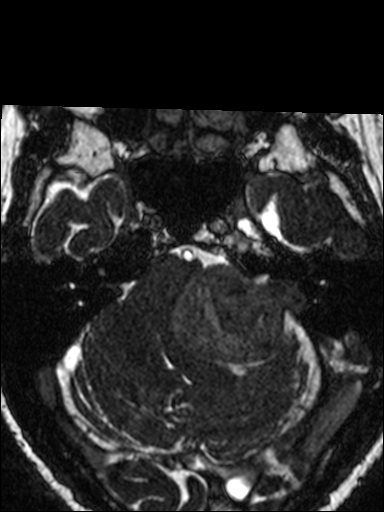
Routine clinical MRI of the inner ear region (axial, 1.5 T), man; right side of the patient on the left.
Heavily T2-weighted 3D CISS image, slice 55/88 from the bottom; slice spacing 0.7 mm.
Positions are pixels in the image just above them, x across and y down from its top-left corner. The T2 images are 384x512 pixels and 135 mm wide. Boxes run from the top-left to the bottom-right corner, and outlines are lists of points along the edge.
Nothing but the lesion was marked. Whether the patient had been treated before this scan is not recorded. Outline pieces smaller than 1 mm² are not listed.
Vestibular schwannoma on the left, box {"left": 171, "top": 264, "right": 306, "bottom": 374}. It measures 49 x 40 mm on this slice (longest diameter and the width at right angles to it). It is darker than the cerebrospinal fluid.
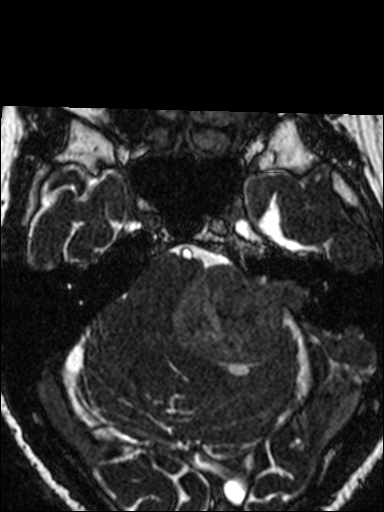
Slice 57 of 88.
Schwannoma, box {"left": 173, "top": 265, "right": 310, "bottom": 374}. It measures 50 x 40 mm on this slice (longest diameter and the width at right angles to it). It is darker than the cerebrospinal fluid.
These levels pass through the middle part of a left vestibular schwannoma that spans 43 mm from bottom to top.